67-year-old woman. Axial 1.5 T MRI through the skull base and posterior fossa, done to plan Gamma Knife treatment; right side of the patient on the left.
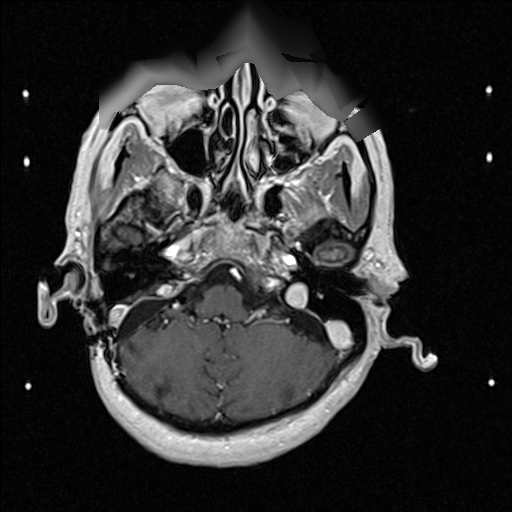
Slice 37 of 120, contrast-enhanced T1-weighted (1.5 mm spacing, numbered from below).
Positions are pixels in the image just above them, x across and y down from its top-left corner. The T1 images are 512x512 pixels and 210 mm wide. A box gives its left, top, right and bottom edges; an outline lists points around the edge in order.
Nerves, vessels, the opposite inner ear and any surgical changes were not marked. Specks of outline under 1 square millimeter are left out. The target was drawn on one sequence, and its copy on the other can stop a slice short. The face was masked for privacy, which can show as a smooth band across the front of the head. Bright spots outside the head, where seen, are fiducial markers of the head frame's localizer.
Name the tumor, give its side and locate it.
Right vestibular schwannoma (acoustic neuroma): box x1=159, y1=285, x2=173, y2=298. Longest in-plane diameter 6.2 mm, perpendicular width 5 mm. It is bright after contrast.
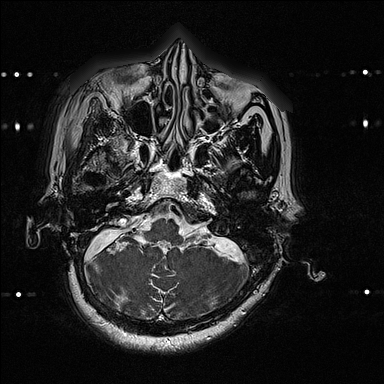
Nearly the same level, high-resolution T2-weighted, slice 20/40.
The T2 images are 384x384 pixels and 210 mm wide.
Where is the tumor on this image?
The tumor on this image: outline (x=129, y=220), (x=127, y=223), (x=126, y=227), (x=120, y=227), (x=117, y=225), (x=117, y=222), (x=122, y=218), (x=127, y=218). Longest in-plane diameter 7.4 mm, perpendicular width 5.4 mm.
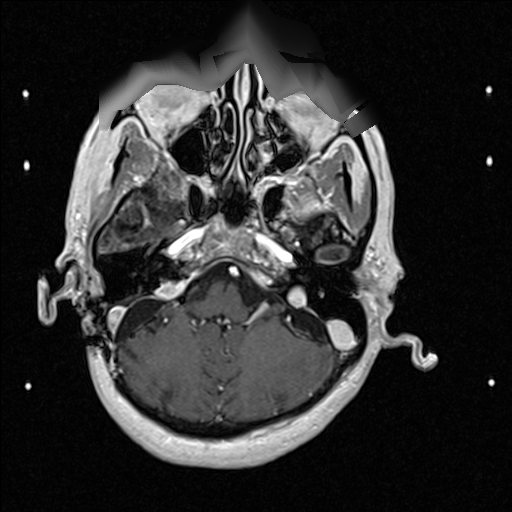
Contrast-enhanced T1-weighted, one slice higher (38/120).
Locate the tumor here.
The tumor on this image: outline (x=154, y=294), (x=155, y=290), (x=169, y=281), (x=175, y=284), (x=181, y=281), (x=188, y=281), (x=187, y=286), (x=183, y=292), (x=172, y=299), (x=166, y=299). Longest in-plane diameter 15 mm, perpendicular width 7.4 mm. It is bright after contrast.
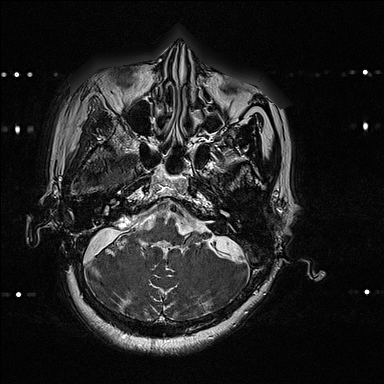
Nearly the same level, high-resolution T2-weighted, slice 21/40.
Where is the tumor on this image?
The tumor on this image: outline (x=139, y=216), (x=134, y=224), (x=128, y=228), (x=122, y=229), (x=113, y=225), (x=114, y=222), (x=120, y=218), (x=122, y=215), (x=129, y=216), (x=137, y=214). Longest in-plane diameter 15 mm, perpendicular width 8 mm.
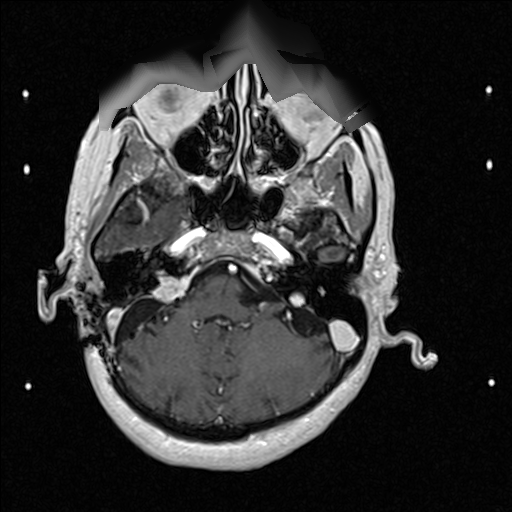
Contrast-enhanced T1-weighted, one slice higher (39/120).
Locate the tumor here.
The tumor on this image: 2 parts, outline (x=191, y=278), (x=183, y=296), (x=176, y=298), (x=173, y=301), (x=163, y=301), (x=153, y=296), (x=152, y=291), (x=160, y=285), (x=158, y=279), (x=160, y=276), (x=172, y=277), (x=178, y=280), (x=186, y=276), (x=189, y=276); box x1=156, y1=270, x2=167, y2=275. It enhances strongly and fairly evenly.
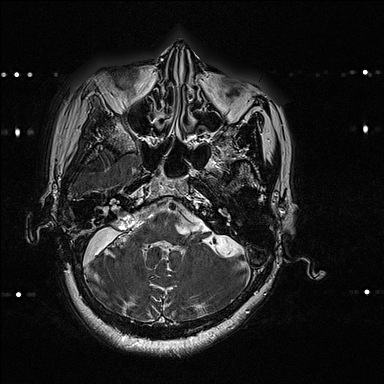
Nearly the same level, high-resolution T2-weighted, slice 22/40.
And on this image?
The tumor on this image: outline (x=141, y=212), (x=139, y=219), (x=135, y=227), (x=129, y=228), (x=127, y=230), (x=121, y=230), (x=112, y=226), (x=111, y=222), (x=117, y=218), (x=116, y=213), (x=116, y=211), (x=126, y=211), (x=131, y=214), (x=137, y=211). Longest in-plane diameter 18 mm, perpendicular width 12 mm.
These levels pass through the lower part of the tumor, which is 20 mm tall in all.